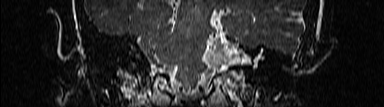
Stereotactic planning MRI (1.5 T), 55-year-old woman, reformatted in the coronal plane from axial slices. Superior is up; the patient's left is on the viewer's right.
High-resolution T2-weighted, coronal plane 1 of 3, front to back.
FINDINGS:
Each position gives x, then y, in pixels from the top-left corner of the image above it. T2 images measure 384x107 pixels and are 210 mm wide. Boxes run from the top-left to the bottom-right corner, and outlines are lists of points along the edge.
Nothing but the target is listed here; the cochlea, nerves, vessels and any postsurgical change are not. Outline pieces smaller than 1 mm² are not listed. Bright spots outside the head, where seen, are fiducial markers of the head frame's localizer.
On the patient's left side there is a vestibular schwannoma: box {"left": 203, "top": 34, "right": 244, "bottom": 70}. Transverse 22 mm, craniocaudal 20 mm in this plane.
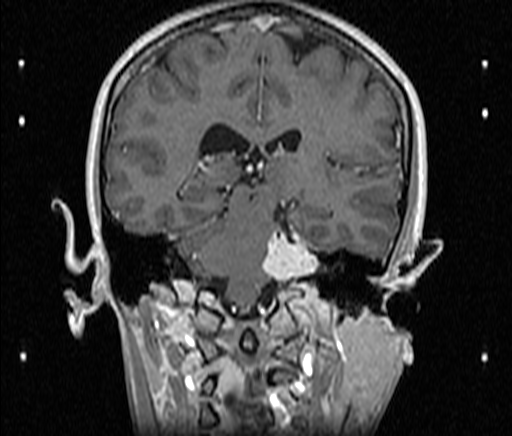
Post-gadolinium T1-weighted, same coronal plane.
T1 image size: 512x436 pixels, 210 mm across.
The tumor on this image: box {"left": 263, "top": 233, "right": 318, "bottom": 281}. Transverse 23 mm, craniocaudal 20 mm in this plane. It enhances strongly and fairly evenly.
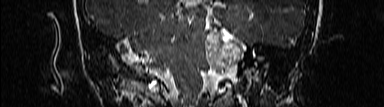
High-resolution T2-weighted, coronal plane 2 of 3, front to back.
The tumor on this image: box {"left": 205, "top": 31, "right": 243, "bottom": 72}. Transverse 21 mm, craniocaudal 22 mm in this plane.
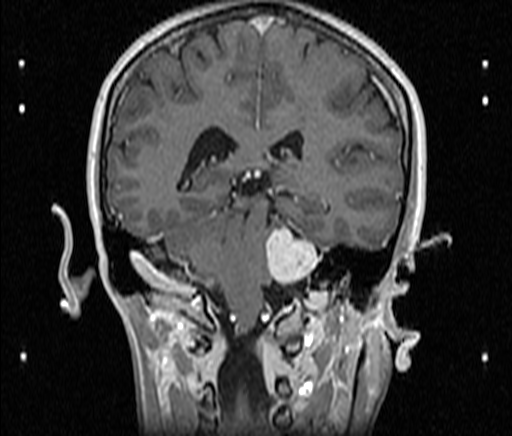
Post-gadolinium T1-weighted, same coronal plane.
The tumor on this image: box {"left": 266, "top": 229, "right": 317, "bottom": 284}. Transverse 21 mm, craniocaudal 23 mm in this plane. The lesion enhances fairly homogeneously.
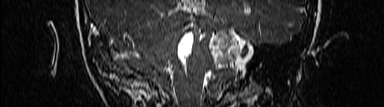
High-resolution T2-weighted, coronal plane 3 of 3, front to back.
The tumor on this image: box {"left": 209, "top": 31, "right": 240, "bottom": 66}. Transverse 17 mm, craniocaudal 19 mm in this plane.
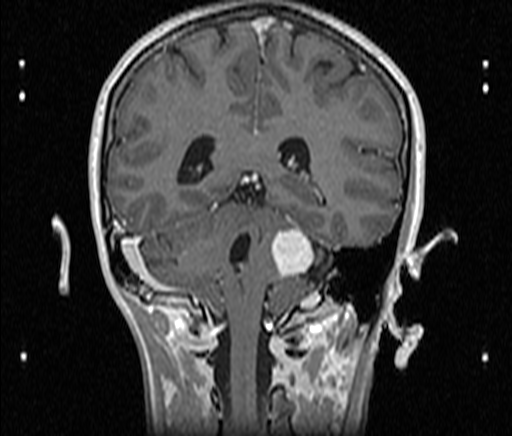
Post-gadolinium T1-weighted, same coronal plane.
The tumor on this image: box {"left": 272, "top": 229, "right": 313, "bottom": 276}. Transverse 17 mm, craniocaudal 19 mm in this plane.
IMPRESSION:
Overall extent on T1: 23 mm transverse, 21 mm anteroposterior, 22 mm craniocaudal. Volume 4.8 cm³.